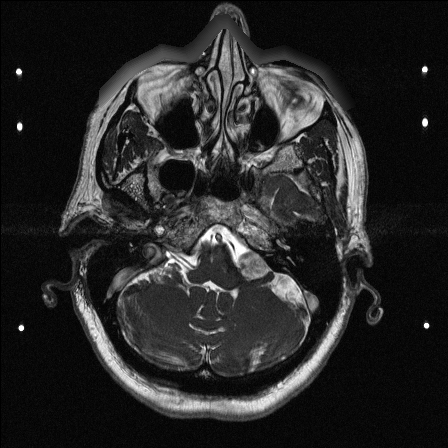
Axial MRI of the head at 1.5 T in a 66-year-old female patient, acquired for Gamma Knife radiosurgery planning. The patient's right is on the left of the image.
Slice 26 of 80, high-resolution T2-weighted (CISS) (1.5 mm spacing, numbered from below).
FINDINGS:
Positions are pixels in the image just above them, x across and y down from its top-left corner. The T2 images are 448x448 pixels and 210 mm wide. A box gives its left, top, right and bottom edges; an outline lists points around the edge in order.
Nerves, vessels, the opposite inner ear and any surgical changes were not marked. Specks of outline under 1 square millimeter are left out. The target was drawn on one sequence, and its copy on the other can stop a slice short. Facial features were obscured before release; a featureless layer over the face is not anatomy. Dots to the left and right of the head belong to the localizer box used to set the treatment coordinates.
Left vestibular schwannoma: outline (267, 272), (264, 276), (259, 279), (251, 281), (243, 276), (237, 265), (241, 255), (245, 252), (254, 252), (258, 254), (265, 261). Longest in-plane diameter 15 mm, perpendicular width 13 mm. Its signal is lower than that of CSF on this sequence.
Left cochlea: box [277, 240, 290, 250].
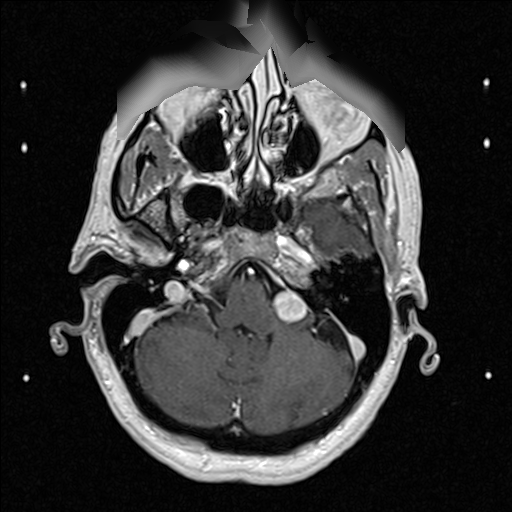
Nearly the same level, contrast-enhanced T1-weighted, slice 36/120.
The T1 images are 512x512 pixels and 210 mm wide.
The tumor on this image: outline (307, 314), (303, 319), (297, 322), (289, 324), (282, 321), (277, 315), (272, 305), (276, 296), (280, 292), (285, 291), (292, 291), (295, 292), (306, 303). Longest in-plane diameter 15 mm, perpendicular width 13 mm. It enhances strongly and fairly evenly.
Left cochlea: box [318, 277, 333, 288].
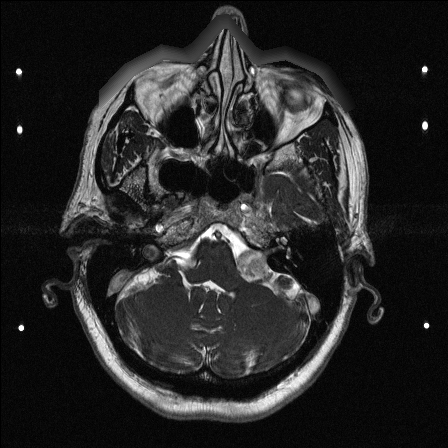
Next slice up, high-resolution T2-weighted (CISS) (27 of 80).
The tumor on this image: outline (271, 251), (267, 258), (268, 272), (264, 278), (251, 283), (247, 282), (241, 277), (235, 265), (236, 258), (241, 252), (245, 250). Longest in-plane diameter 19 mm, perpendicular width 16 mm. Its signal is lower than that of CSF on this sequence.
Left cochlea: 2 parts, box [281, 237, 287, 244]; box [276, 238, 279, 242].
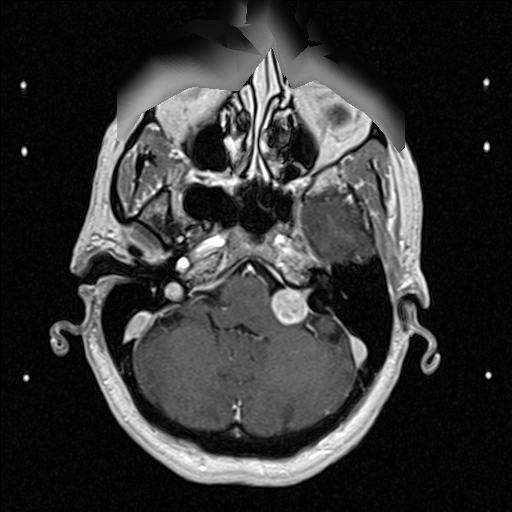
Nearly the same level, contrast-enhanced T1-weighted, slice 37/120.
The tumor on this image: outline (272, 296), (281, 289), (301, 291), (308, 289), (311, 290), (307, 298), (308, 314), (300, 323), (288, 326), (284, 325), (277, 320), (270, 307). Longest in-plane diameter 18 mm, perpendicular width 16 mm. Enhancement is strong and mostly uniform.
Left cochlea: box [317, 275, 321, 280].
IMPRESSION:
These levels pass through the lower part of the tumor, which is 21 mm tall in all.
The shortest distance from the tumor to the cochlea, over all slices, is 3.6 mm.